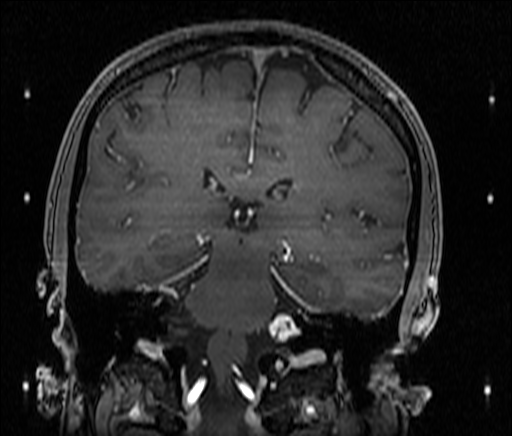
Stereotactic planning MRI (3 T), 56-year-old male patient, reformatted in the coronal plane from axial slices. Superior is up; the patient's left is on the viewer's right.
Coronal view 1/3 (anterior first), T1-weighted with contrast.
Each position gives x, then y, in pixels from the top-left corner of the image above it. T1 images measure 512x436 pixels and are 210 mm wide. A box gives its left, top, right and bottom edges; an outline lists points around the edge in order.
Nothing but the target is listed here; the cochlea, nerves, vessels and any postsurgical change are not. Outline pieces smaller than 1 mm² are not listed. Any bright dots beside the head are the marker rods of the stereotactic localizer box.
There is a left-sided vestibular schwannoma, box [269, 313, 301, 342]. Transverse 13 mm, craniocaudal 12 mm in this plane. The enhancement is patchy, and part of the lesion stays darker.
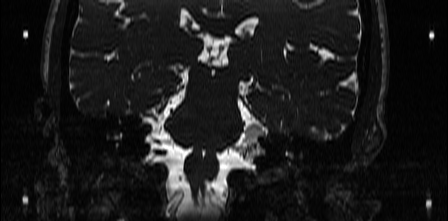
Thin-slice T2-weighted CISS, same coronal plane.
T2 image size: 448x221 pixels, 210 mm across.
The tumor on this image: box [238, 136, 265, 161]. Transverse 13 mm, craniocaudal 12 mm in this plane. Its signal is lower than that of CSF on this sequence.
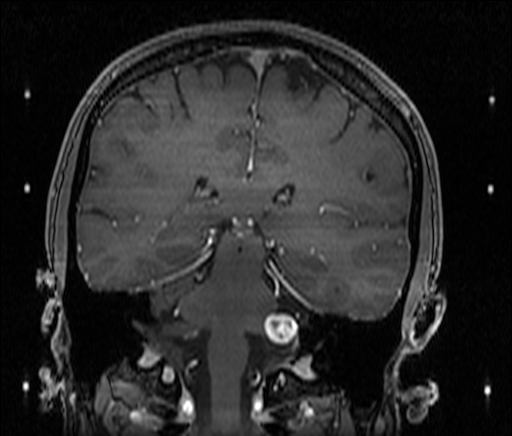
Coronal view 2/3 (anterior first), T1-weighted with contrast.
The tumor on this image: box [264, 313, 298, 346]. Transverse 14 mm, craniocaudal 14 mm in this plane.
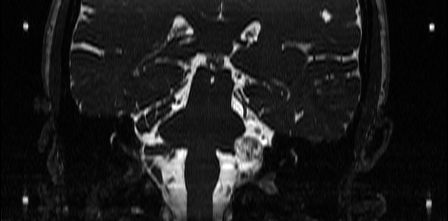
Thin-slice T2-weighted CISS, same coronal plane.
The tumor on this image: box [233, 136, 263, 164]. Transverse 14 mm, craniocaudal 13 mm in this plane.
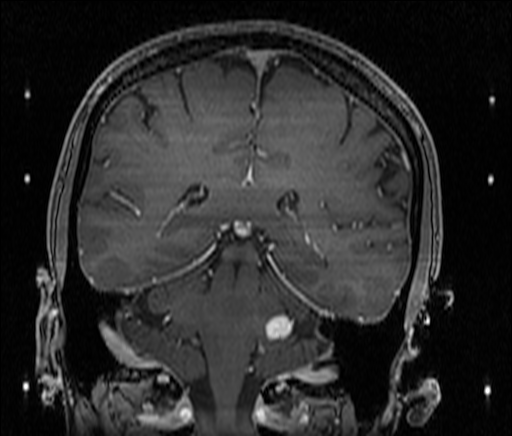
Coronal view 3/3 (anterior first), T1-weighted with contrast.
The tumor on this image: box [266, 314, 292, 339]. Transverse 11 mm, craniocaudal 10 mm in this plane. Enhancement is strong and mostly uniform.
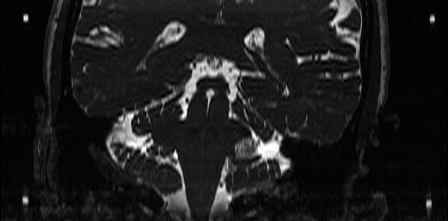
Thin-slice T2-weighted CISS, same coronal plane.
The tumor on this image: box [235, 136, 258, 158]. Transverse 11 mm, craniocaudal 10 mm in this plane.
Overall extent on T1: 17 mm transverse, 17 mm anteroposterior, 14 mm craniocaudal. Volume 1.4 cm³.